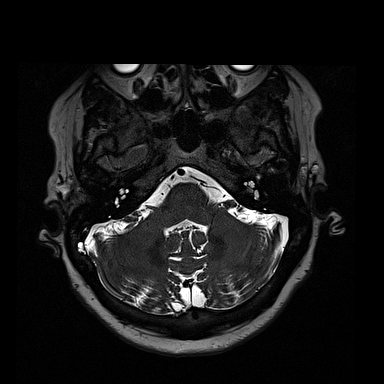
Routine MRI of the internal auditory meatuses and cerebellopontine angles, axial plane, 3 T, female patient. The patient's left is on the viewer's right.
High-resolution T2-weighted (SPACE) image, slice 25/60 from the bottom; slice spacing 0.5 mm.
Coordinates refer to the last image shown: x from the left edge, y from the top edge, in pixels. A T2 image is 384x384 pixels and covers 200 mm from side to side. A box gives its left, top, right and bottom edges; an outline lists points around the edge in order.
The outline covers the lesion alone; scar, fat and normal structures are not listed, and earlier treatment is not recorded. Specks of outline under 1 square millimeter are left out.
There is a left-sided vestibular schwannoma (acoustic neuroma), box x1=246, y1=189, x2=252, y2=194. Longest in-plane diameter 4 mm, perpendicular width 2.4 mm. This slice clips the lower edge of the tumor.
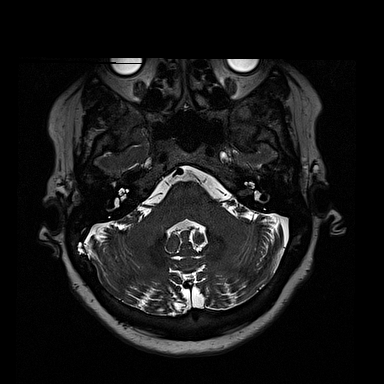
Slice 27 of 60, 1 mm higher.
Tumor: box x1=238, y1=189, x2=254, y2=196. Longest in-plane diameter 8.6 mm, perpendicular width 4.2 mm. It is darker than the cerebrospinal fluid.
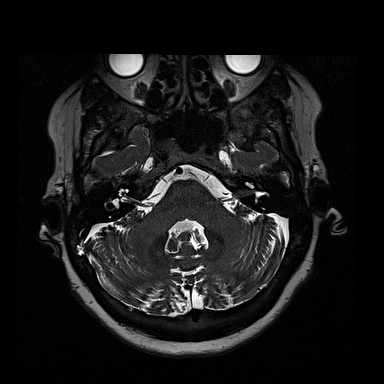
Slice 29 of 60, 1 mm higher.
Tumor: outline (x=233, y=197), (x=235, y=197), (x=235, y=198), (x=244, y=198), (x=246, y=196), (x=249, y=196), (x=249, y=195), (x=255, y=193), (x=256, y=191), (x=254, y=191), (x=254, y=190), (x=244, y=190), (x=244, y=189), (x=237, y=190), (x=235, y=193), (x=233, y=193). Longest in-plane diameter 12 mm, perpendicular width 4.9 mm. Its signal is lower than that of CSF on this sequence.
These levels pass through the lower part of the tumor, which is 6 mm tall in all.